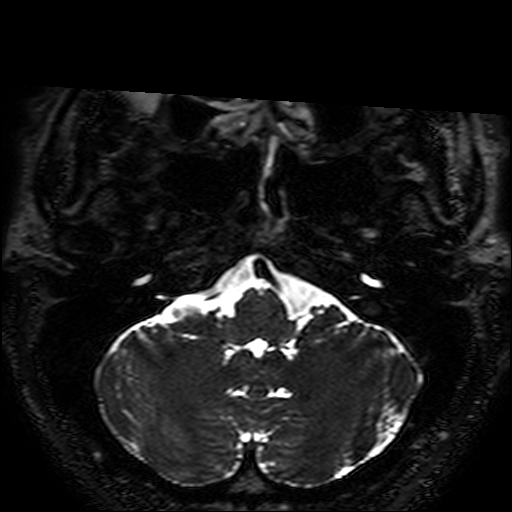
Routine MRI of the internal auditory meatuses and cerebellopontine angles, axial plane, 3 T, man. The patient's left is on the viewer's right.
Slice 26 of 75, T2-weighted 3D DRIVE (0.5 mm spacing, numbered from below).
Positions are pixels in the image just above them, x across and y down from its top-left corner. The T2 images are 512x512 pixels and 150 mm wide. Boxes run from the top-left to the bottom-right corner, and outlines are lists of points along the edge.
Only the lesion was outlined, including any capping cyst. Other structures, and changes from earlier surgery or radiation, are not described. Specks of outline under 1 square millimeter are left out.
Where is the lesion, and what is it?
On the patient's right side there is an acoustic neuroma (vestibular schwannoma): box {"x1": 172, "y1": 303, "x2": 203, "y2": 327}. Longest in-plane diameter 9.7 mm, perpendicular width 6.9 mm. It is darker than the cerebrospinal fluid.
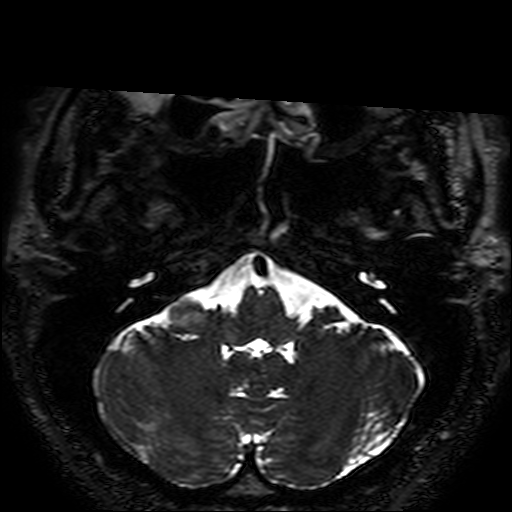
Slice 28 of 75, 1 mm higher.
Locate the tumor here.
Tumor: box {"x1": 170, "y1": 299, "x2": 206, "y2": 335}. Longest in-plane diameter 12 mm, perpendicular width 11 mm. It is darker than the cerebrospinal fluid.
These levels pass through the lower part of a right acoustic neuroma (vestibular schwannoma) that spans 16 mm from bottom to top.